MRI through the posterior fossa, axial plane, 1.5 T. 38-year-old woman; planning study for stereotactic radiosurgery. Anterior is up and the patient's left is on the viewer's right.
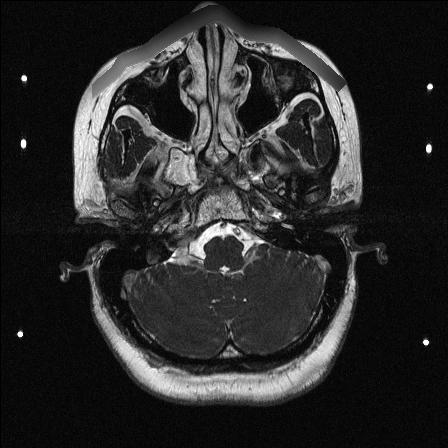
Heavily T2-weighted 3D CISS, slice 26 of 80 (counted upward, 1.5 mm apart).
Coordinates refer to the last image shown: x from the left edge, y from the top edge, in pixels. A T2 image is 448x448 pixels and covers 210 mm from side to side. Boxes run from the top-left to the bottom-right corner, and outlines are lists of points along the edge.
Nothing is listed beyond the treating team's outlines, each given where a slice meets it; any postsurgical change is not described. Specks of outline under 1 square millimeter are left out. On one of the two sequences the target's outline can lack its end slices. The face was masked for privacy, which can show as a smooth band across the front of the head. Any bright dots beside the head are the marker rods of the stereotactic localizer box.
There is a right-sided acoustic neuroma (vestibular schwannoma), box {"x1": 175, "y1": 249, "x2": 191, "y2": 264}. Longest in-plane diameter 9 mm, perpendicular width 7.5 mm.
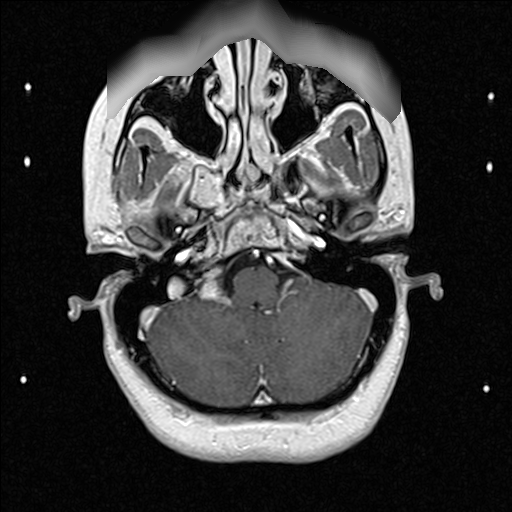
T1-weighted with contrast image at about the same level (slice 35 of 120).
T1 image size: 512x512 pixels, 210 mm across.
Schwannoma, box {"x1": 200, "y1": 282, "x2": 218, "y2": 299}. Longest in-plane diameter 9 mm, perpendicular width 7.5 mm. It is bright after contrast. The tumor's outline begins on this slice and continues upward.
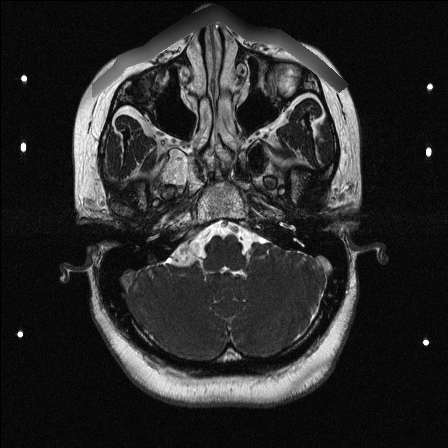
Slice 27 of 80, heavily T2-weighted 3D CISS.
Schwannoma, box {"x1": 171, "y1": 242, "x2": 198, "y2": 267}. Longest in-plane diameter 15 mm, perpendicular width 10 mm.
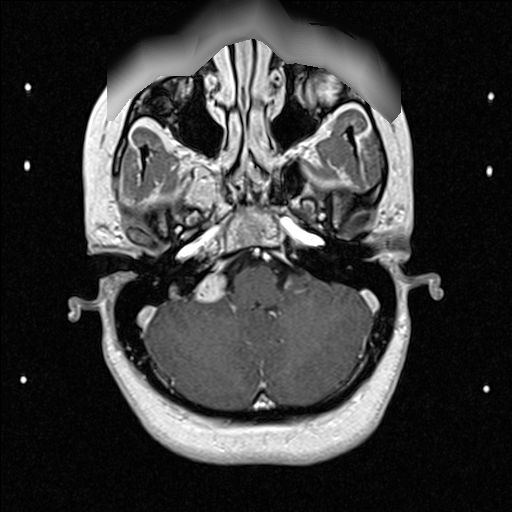
T1-weighted with contrast image at about the same level (slice 36 of 120).
Schwannoma, box {"x1": 195, "y1": 274, "x2": 226, "y2": 302}. Longest in-plane diameter 15 mm, perpendicular width 10 mm.
These levels pass through the lower part of a right acoustic neuroma (vestibular schwannoma) that spans 16 mm from bottom to top.